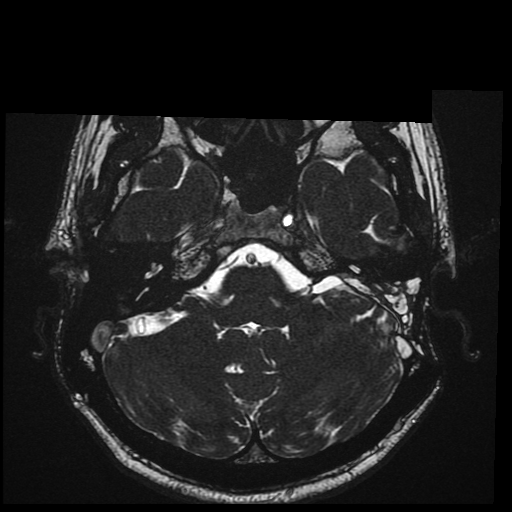
Routine MRI of the internal auditory meatuses and cerebellopontine angles, axial plane, 1.5 T, man. The patient's left is on the viewer's right.
Slice 34 of 64, heavily T2-weighted 3D FIESTA (0.5 mm spacing, numbered from below).
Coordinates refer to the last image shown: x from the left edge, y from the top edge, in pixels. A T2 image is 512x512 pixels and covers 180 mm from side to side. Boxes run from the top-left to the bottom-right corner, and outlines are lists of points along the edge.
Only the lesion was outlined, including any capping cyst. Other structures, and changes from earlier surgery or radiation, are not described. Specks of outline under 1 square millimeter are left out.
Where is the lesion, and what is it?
On the patient's left side there is an acoustic neuroma (vestibular schwannoma): box left=313, top=276, right=325, bottom=283. It measures 4.8 x 1.9 mm on this slice (longest diameter and the width at right angles to it).
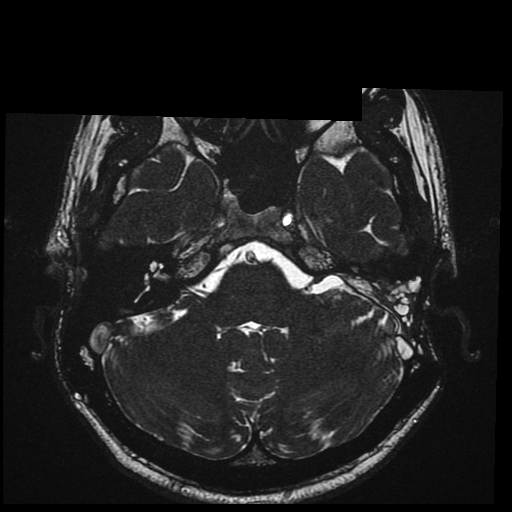
Slice 36 of 64.
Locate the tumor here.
Schwannoma, box left=315, top=275, right=324, bottom=283. It measures 4.2 x 2.4 mm on this slice (longest diameter and the width at right angles to it).
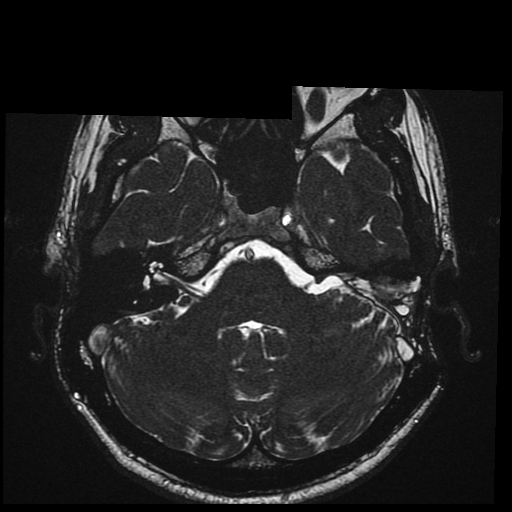
Slice 38 of 64.
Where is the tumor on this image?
Schwannoma, box left=316, top=274, right=328, bottom=283. It measures 5.2 x 3 mm on this slice (longest diameter and the width at right angles to it).
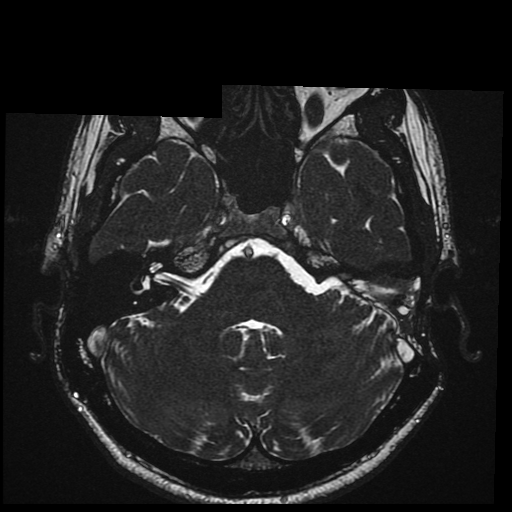
Slice 40 of 64.
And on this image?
Schwannoma, box left=314, top=276, right=325, bottom=282. It measures 4 x 2.5 mm on this slice (longest diameter and the width at right angles to it). The tumor's outline ends on this slice.
Left acoustic neuroma (vestibular schwannoma), 5.2 x 3 mm at its widest on T2, 4 mm craniocaudally; volume 0.03 cm³.